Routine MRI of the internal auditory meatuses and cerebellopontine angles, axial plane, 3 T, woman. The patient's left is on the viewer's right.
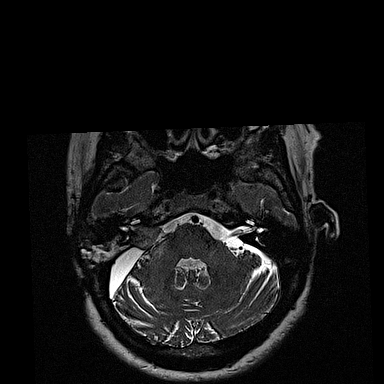
Heavily T2-weighted, slice 29 of 56 (counted upward, 0.5 mm apart).
FINDINGS:
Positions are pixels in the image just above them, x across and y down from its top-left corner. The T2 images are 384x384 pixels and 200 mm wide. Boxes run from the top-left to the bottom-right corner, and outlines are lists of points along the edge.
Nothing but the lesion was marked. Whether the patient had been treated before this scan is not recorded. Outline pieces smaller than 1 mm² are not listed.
Right vestibular schwannoma (acoustic neuroma): outline (139,226), (138,230), (135,234), (135,237), (133,238), (133,244), (139,250), (148,251), (150,249), (150,247), (152,247), (154,245), (155,241), (157,240), (157,238), (160,234), (160,229), (159,228), (149,228), (146,226). On this slice it is 16 mm along its longest axis and 14 mm across. Compared with the bright fluid it appears gray.
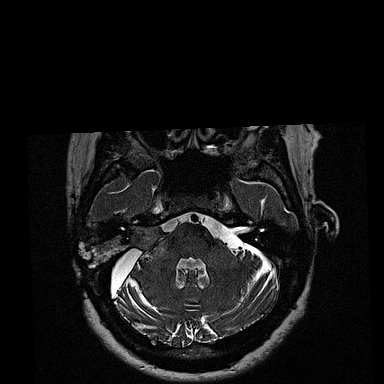
1 mm higher: slice 31/56.
Tumor: outline (162,228), (159,225), (151,227), (137,226), (132,236), (133,246), (140,251), (151,251), (151,249), (155,244), (157,244), (160,239), (160,235), (162,234). On this slice it is 18 mm along its longest axis and 15 mm across.
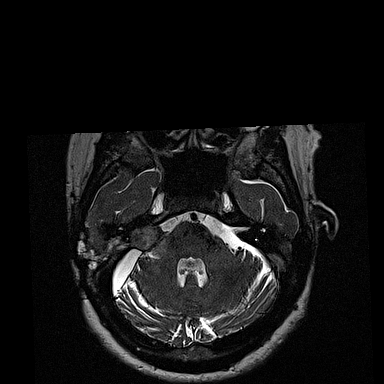
1 mm higher: slice 33/56.
Tumor: outline (158,226), (156,226), (155,224), (148,224), (146,226), (138,227), (138,229), (133,230), (131,233), (131,246), (139,251), (147,251), (150,248), (152,248), (160,236), (160,229), (158,228). On this slice it is 17 mm along its longest axis and 13 mm across.
IMPRESSION:
These levels pass through the middle part of a right vestibular schwannoma (acoustic neuroma) that spans 12 mm from bottom to top.